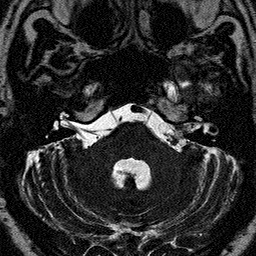
Axial MRI of the internal auditory canals at 1 T in a man, from routine clinical care. The patient's right is on the left of the image.
Slice 13 of 30, T2-weighted (0.7 mm spacing, numbered from below).
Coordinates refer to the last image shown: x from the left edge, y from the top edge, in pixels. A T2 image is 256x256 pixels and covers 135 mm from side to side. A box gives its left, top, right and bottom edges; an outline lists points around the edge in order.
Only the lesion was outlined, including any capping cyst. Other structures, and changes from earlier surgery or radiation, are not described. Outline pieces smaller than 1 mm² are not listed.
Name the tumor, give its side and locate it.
Vestibular schwannoma (acoustic neuroma) on the left, outline [158,129], [164,134], [164,137], [167,141], [169,141], [169,143], [176,145], [183,136], [192,131], [195,124], [188,123], [173,125], [161,120], [158,125]. Longest in-plane diameter 20 mm, perpendicular width 14 mm.
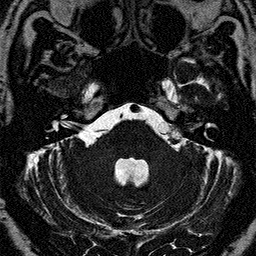
Slice 15 of 30, 1.4 mm higher.
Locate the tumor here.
Schwannoma, outline [160,121], [158,124], [158,131], [163,135], [167,135], [167,139], [169,140], [169,142], [171,144], [180,143], [182,140], [182,133], [181,133], [180,129], [178,129], [177,126], [172,125], [166,121], [163,121], [163,120]. Longest in-plane diameter 16 mm, perpendicular width 9.1 mm.
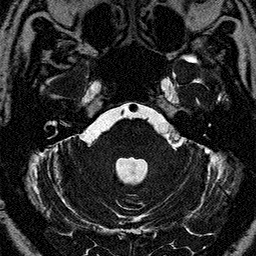
Slice 17 of 30, 1.4 mm higher.
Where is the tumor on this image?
Schwannoma, outline [158,125], [158,131], [159,132], [161,132], [163,134], [170,133], [170,139], [171,139], [172,143], [177,143], [180,141], [181,136], [180,136], [179,132], [177,130], [171,129], [169,123], [167,121], [162,122]. Longest in-plane diameter 14 mm, perpendicular width 7.7 mm.
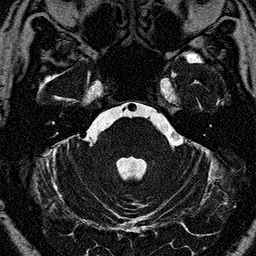
Slice 19 of 30, 1.4 mm higher.
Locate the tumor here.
Schwannoma, box {"left": 172, "top": 132, "right": 180, "bottom": 141}. Longest in-plane diameter 5.3 mm, perpendicular width 3.7 mm. This is the highest slice with a tumor outline.
Left vestibular schwannoma (acoustic neuroma), 20 x 14 mm at its widest on T2, 8.4 mm craniocaudally; volume 0.69 cm³.